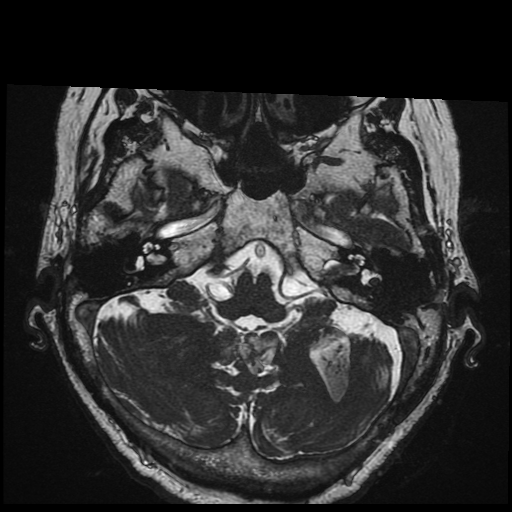
Routine clinical MRI of the inner ear region (axial, 1.5 T), woman; right side of the patient on the left.
Slice 19 of 64, FIESTA (0.5 mm spacing, numbered from below).
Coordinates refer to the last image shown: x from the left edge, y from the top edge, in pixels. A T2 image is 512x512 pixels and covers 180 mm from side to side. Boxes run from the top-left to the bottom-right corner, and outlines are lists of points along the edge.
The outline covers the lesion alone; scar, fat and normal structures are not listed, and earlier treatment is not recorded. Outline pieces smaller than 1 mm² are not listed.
Left vestibular schwannoma: outline (354, 264), (340, 265), (330, 268), (327, 271), (327, 275), (320, 282), (320, 285), (327, 286), (332, 281), (343, 275), (354, 273), (356, 271). It measures 14 x 5.9 mm on this slice (longest diameter and the width at right angles to it). Compared with the bright fluid it appears gray.
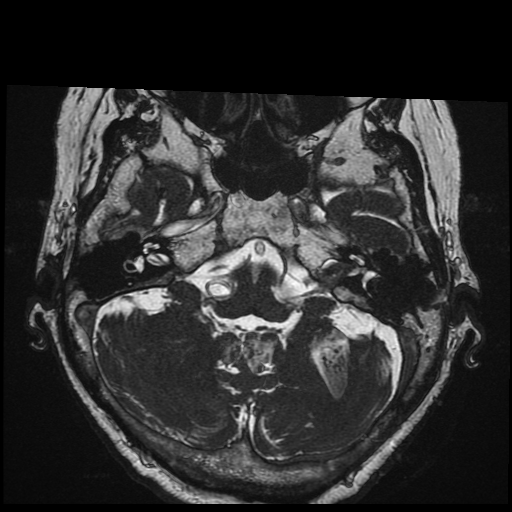
1 mm higher: slice 21/64.
Tumor: outline (351, 265), (332, 265), (323, 273), (317, 274), (316, 280), (306, 278), (304, 280), (304, 285), (306, 287), (310, 287), (312, 284), (319, 282), (319, 285), (314, 288), (314, 292), (329, 293), (334, 289), (336, 283), (345, 274), (351, 272). It measures 18 x 8.6 mm on this slice (longest diameter and the width at right angles to it). Compared with the bright fluid it appears gray.
These levels pass through the lower part of a left vestibular schwannoma that spans 11 mm from bottom to top.